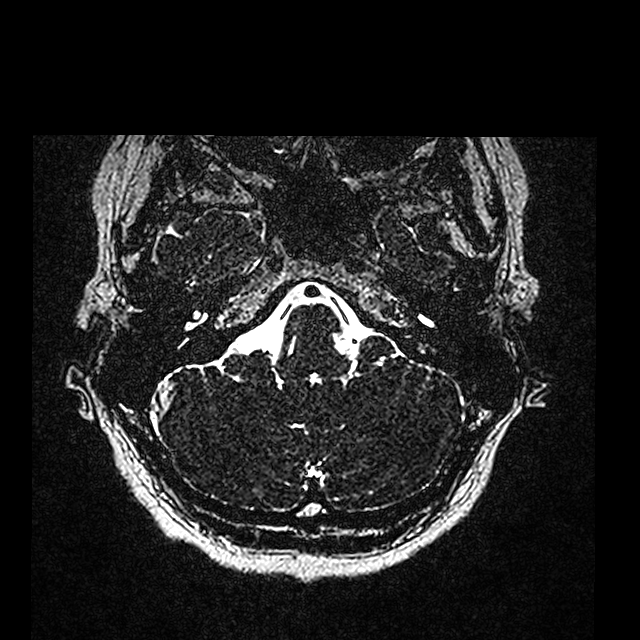
Axial 1.5 T MRI through the temporal bones and posterior fossa of a female patient; standard radiological display. The plane is angled, so extents across slices are measured along the stack.
Heavily T2-weighted, slice 29 of 72 (counted upward, 0.6 mm apart).
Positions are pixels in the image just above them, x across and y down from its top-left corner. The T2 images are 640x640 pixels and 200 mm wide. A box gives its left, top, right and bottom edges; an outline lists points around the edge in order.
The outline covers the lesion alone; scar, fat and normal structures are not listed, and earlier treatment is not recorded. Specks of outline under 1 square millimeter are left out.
On the patient's right side there is a vestibular schwannoma: box (x1=231 y1=359 x2=238 y2=373). On this slice it is 4.7 mm along its longest axis and 3 mm across. The tumor's outline begins on this slice and continues upward.
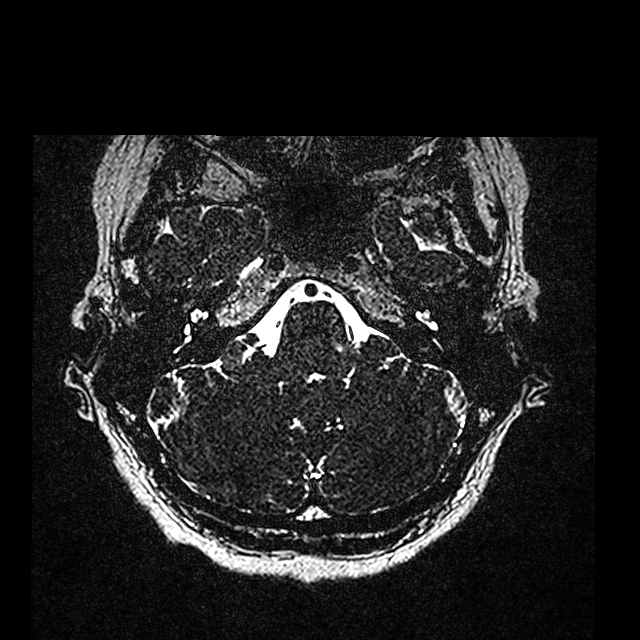
1.2 mm higher: slice 31/72.
Schwannoma, outline (257,334), (248,333), (245,341), (243,342), (231,341), (228,343), (223,352), (222,363), (221,363), (221,368), (227,375), (235,376), (238,373), (242,354), (246,351), (249,345), (253,345), (255,342), (259,341), (259,336). On this slice it is 16 mm along its longest axis and 8 mm across. Its signal is lower than that of CSF on this sequence.
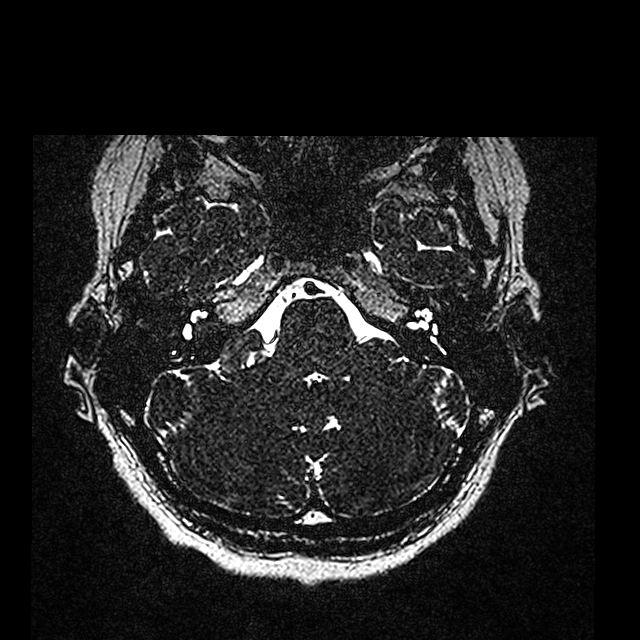
1.2 mm higher: slice 33/72.
Schwannoma, box (x1=220 y1=329 x2=264 y2=378). On this slice it is 18 mm along its longest axis and 10 mm across. Compared with the bright fluid it appears gray.
These levels pass through the lower part of the tumor, which is 17 mm tall in all.